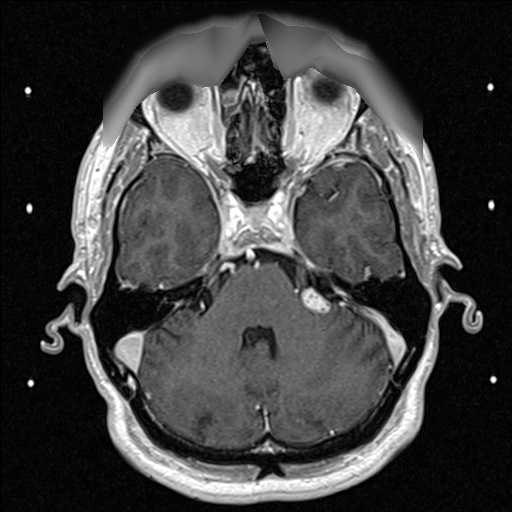
53-year-old man. Axial 1.5 T MRI through the skull base and posterior fossa, done to plan Gamma Knife treatment; right side of the patient on the left.
Contrast-enhanced T1-weighted 3D gradient-echo, slice 39 of 120 (counted upward, 1.5 mm apart).
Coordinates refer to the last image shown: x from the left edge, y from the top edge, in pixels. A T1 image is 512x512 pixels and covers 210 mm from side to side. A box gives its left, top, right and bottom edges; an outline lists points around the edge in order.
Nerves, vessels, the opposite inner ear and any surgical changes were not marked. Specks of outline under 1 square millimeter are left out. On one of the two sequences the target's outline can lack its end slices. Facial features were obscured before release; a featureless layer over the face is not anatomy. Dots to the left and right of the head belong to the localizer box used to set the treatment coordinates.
Left vestibular schwannoma (acoustic neuroma): outline (x=302, y=292), (x=304, y=289), (x=309, y=288), (x=313, y=288), (x=330, y=304), (x=329, y=312), (x=325, y=314), (x=317, y=314), (x=305, y=307), (x=301, y=299). It measures 14 x 8.2 mm on this slice (longest diameter and the width at right angles to it). It enhances and is brighter than brain.
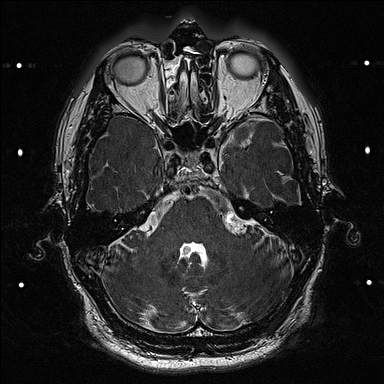
Nearly the same level, thin-slice T2-weighted TSE, slice 28/40.
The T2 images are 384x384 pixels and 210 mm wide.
Tumor: outline (x=245, y=232), (x=242, y=233), (x=236, y=233), (x=227, y=228), (x=224, y=221), (x=224, y=217), (x=226, y=214), (x=231, y=213), (x=234, y=213), (x=247, y=226). It measures 14 x 8.5 mm on this slice (longest diameter and the width at right angles to it).
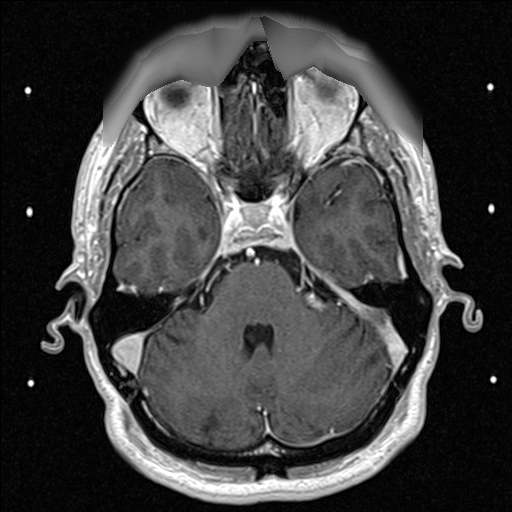
Next slice up, contrast-enhanced T1-weighted 3D gradient-echo (40 of 120).
Tumor: outline (x=306, y=295), (x=311, y=293), (x=314, y=293), (x=317, y=299), (x=326, y=305), (x=326, y=308), (x=322, y=309), (x=322, y=311), (x=312, y=307), (x=307, y=304), (x=305, y=297). It measures 9.7 x 5.1 mm on this slice (longest diameter and the width at right angles to it). The lesion enhances. This slice clips the upper edge of the tumor.
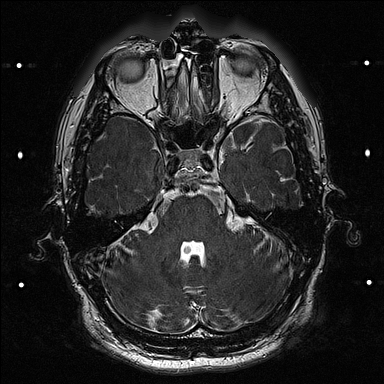
Nearly the same level, thin-slice T2-weighted TSE, slice 29/40.
Tumor: outline (x=243, y=229), (x=240, y=230), (x=240, y=231), (x=231, y=228), (x=228, y=225), (x=227, y=220), (x=227, y=218), (x=231, y=216), (x=234, y=217), (x=237, y=222), (x=243, y=226). It measures 10 x 5.7 mm on this slice (longest diameter and the width at right angles to it).
These levels pass through the upper part of the tumor, which is 14 mm tall in all.